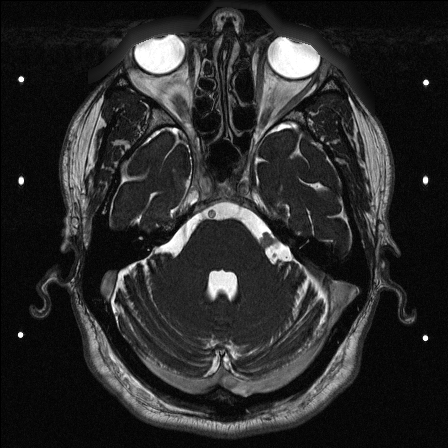
Stereotactic planning MRI (1.5 T), axial, 52-year-old male patient. Standard radiological display.
Slice 44 of 80, high-resolution T2-weighted (CISS) (1.5 mm spacing, numbered from below).
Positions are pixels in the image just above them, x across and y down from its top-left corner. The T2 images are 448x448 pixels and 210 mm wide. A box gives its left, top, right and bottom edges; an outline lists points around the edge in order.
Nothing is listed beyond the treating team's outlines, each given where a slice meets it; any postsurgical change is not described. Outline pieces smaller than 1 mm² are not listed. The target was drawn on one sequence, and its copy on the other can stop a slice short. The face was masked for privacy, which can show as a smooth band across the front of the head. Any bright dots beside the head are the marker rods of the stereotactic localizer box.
Vestibular schwannoma on the left, outline [275,245], [265,249], [263,248], [261,242], [264,234], [267,233], [276,242]. Longest in-plane diameter 7.7 mm, perpendicular width 7 mm. Compared with the bright fluid it appears gray.
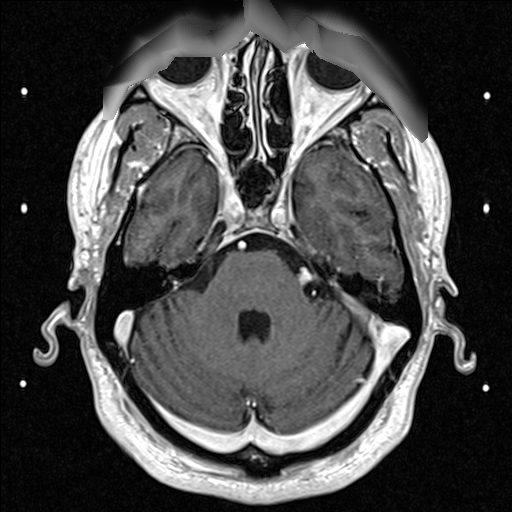
Contrast-enhanced T1-weighted 3D gradient-echo image at about the same level (slice 38 of 120).
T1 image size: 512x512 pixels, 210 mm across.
The tumor on this image: outline [305,267], [313,275], [313,279], [302,285], [300,284], [299,280], [299,276], [301,272], [301,268]. Longest in-plane diameter 7.4 mm, perpendicular width 5.9 mm. The lesion enhances fairly homogeneously.
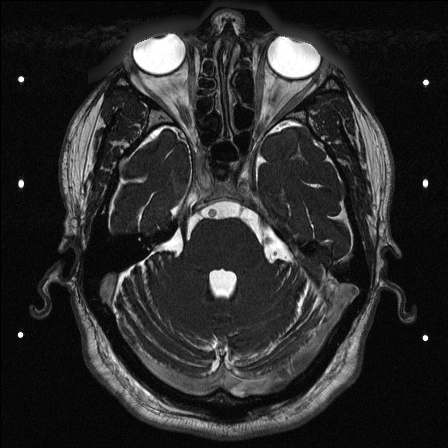
Next slice up, high-resolution T2-weighted (CISS) (45 of 80).
The tumor on this image: box {"left": 264, "top": 236, "right": 271, "bottom": 244}. Longest in-plane diameter 3.6 mm, perpendicular width 3.2 mm.
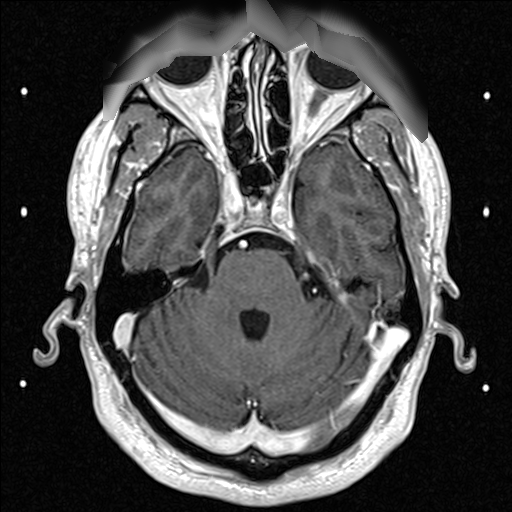
Contrast-enhanced T1-weighted 3D gradient-echo image at about the same level (slice 39 of 120).
The tumor on this image: box {"left": 303, "top": 272, "right": 308, "bottom": 279}. Longest in-plane diameter 2.8 mm, perpendicular width 2.4 mm. It is bright after contrast. This is the highest slice with a tumor outline.
These levels pass through the upper part of the tumor, which is 14 mm tall in all.